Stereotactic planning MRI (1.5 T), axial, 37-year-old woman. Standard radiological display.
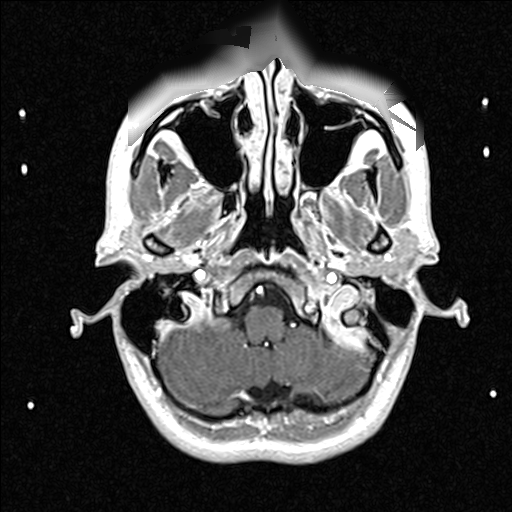
Slice 30 of 120, T1-weighted with contrast (1.5 mm spacing, numbered from below).
FINDINGS:
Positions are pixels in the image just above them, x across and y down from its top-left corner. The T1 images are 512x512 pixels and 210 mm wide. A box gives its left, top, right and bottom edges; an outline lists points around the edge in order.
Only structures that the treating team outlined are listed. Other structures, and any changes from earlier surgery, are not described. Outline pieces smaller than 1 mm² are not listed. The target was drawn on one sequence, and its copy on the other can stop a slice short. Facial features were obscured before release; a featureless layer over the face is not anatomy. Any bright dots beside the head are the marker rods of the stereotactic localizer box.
Right acoustic neuroma (vestibular schwannoma): outline (231 325), (230 328), (227 330), (218 332), (214 330), (210 325), (211 321), (214 319), (222 318), (227 319), (230 322). It measures 8.7 x 5.7 mm on this slice (longest diameter and the width at right angles to it). The tumor's outline begins on this slice and continues upward.
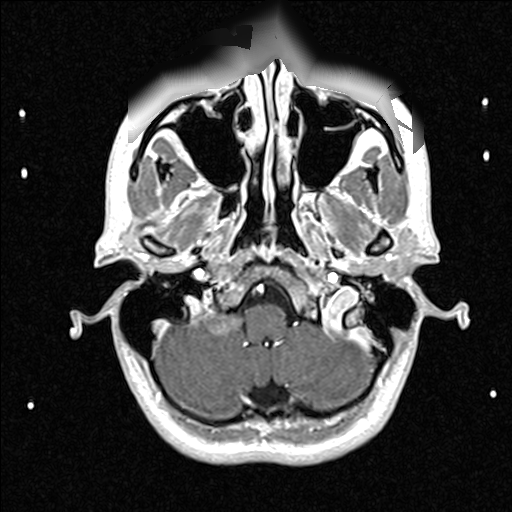
Slice 31 of 120, T1-weighted with contrast.
Tumor: outline (241 321), (237 330), (225 335), (213 334), (205 324), (206 317), (211 314), (227 315), (238 317). It measures 15 x 9.1 mm on this slice (longest diameter and the width at right angles to it).
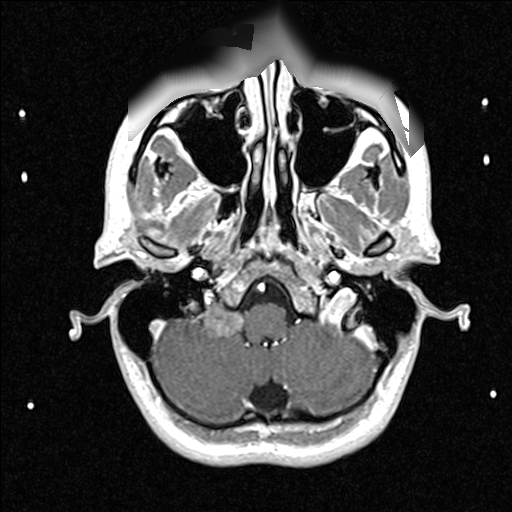
Slice 32 of 120, T1-weighted with contrast.
Tumor: outline (204 322), (204 314), (206 310), (214 305), (219 307), (228 313), (238 313), (244 320), (239 331), (229 337), (213 336), (207 331). It measures 17 x 13 mm on this slice (longest diameter and the width at right angles to it). The lesion enhances fairly homogeneously.
Summary:
These levels pass through the lower part of a right acoustic neuroma (vestibular schwannoma) that spans 24 mm from bottom to top.